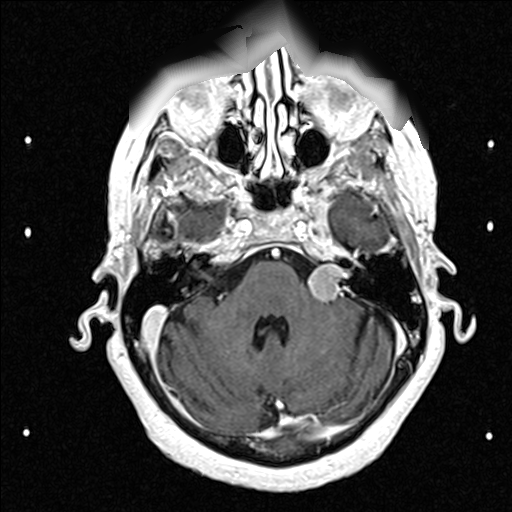
MRI through the posterior fossa, axial plane, 1.5 T. 74-year-old female patient; planning study for stereotactic radiosurgery. Anterior is up and the patient's left is on the viewer's right.
Slice 38 of 120, contrast-enhanced T1-weighted (1.5 mm spacing, numbered from below).
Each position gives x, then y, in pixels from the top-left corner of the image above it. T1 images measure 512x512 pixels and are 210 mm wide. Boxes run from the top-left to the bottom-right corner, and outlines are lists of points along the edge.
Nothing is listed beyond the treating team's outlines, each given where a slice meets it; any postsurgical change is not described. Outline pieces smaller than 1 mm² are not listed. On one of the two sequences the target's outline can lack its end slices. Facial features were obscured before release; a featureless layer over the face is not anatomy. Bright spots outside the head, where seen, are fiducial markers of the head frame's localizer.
Vestibular schwannoma on the left, box [308, 264, 350, 302]. Longest in-plane diameter 18 mm, perpendicular width 15 mm. It enhances strongly and fairly evenly.
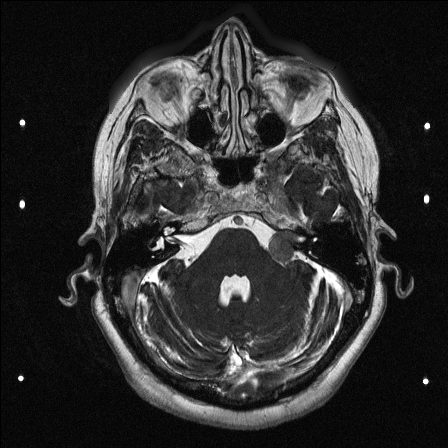
The matching heavily T2-weighted 3D CISS slice (41 of 80).
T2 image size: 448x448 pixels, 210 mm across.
Tumor: box [268, 232, 298, 263]. Longest in-plane diameter 16 mm, perpendicular width 14 mm. Its signal is lower than that of CSF on this sequence.
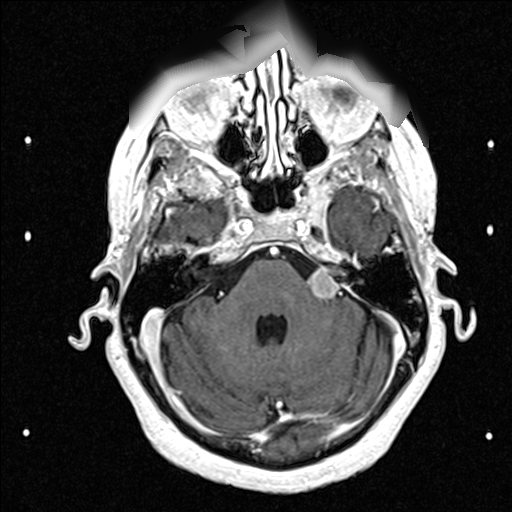
Contrast-enhanced T1-weighted, one slice higher (39/120).
Tumor: box [310, 267, 339, 299]. Longest in-plane diameter 13 mm, perpendicular width 12 mm. It enhances strongly and fairly evenly.
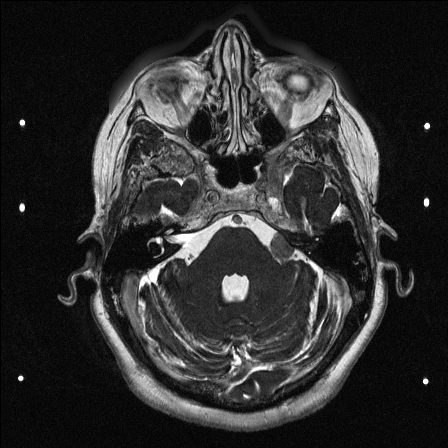
The matching heavily T2-weighted 3D CISS slice (42 of 80).
Tumor: box [270, 234, 294, 260]. Longest in-plane diameter 13 mm, perpendicular width 10 mm. Its signal is lower than that of CSF on this sequence.
Largest axial size 18 x 15 mm, craniocaudal extent 14 mm, volume 1.3 cm³ (from the T1 outlines on all slices).